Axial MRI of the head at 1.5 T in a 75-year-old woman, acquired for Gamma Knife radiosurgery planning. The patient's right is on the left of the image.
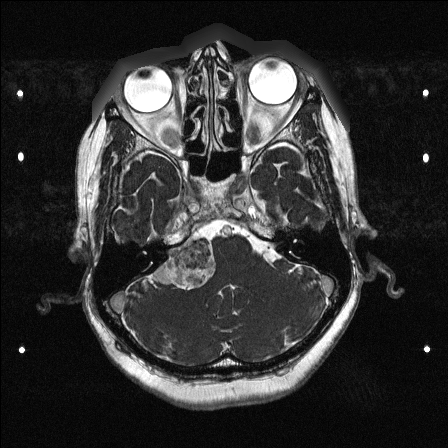
Thin-slice T2-weighted CISS image, slice 30/80 from the bottom; slice spacing 1.5 mm.
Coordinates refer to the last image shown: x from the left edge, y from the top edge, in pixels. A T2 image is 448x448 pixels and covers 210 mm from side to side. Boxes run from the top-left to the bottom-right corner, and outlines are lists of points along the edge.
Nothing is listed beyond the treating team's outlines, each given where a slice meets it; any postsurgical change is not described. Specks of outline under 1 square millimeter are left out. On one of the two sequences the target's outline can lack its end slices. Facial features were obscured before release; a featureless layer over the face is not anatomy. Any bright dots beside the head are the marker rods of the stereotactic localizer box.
There is a right-sided vestibular schwannoma, outline (211 242), (216 268), (214 274), (205 284), (198 288), (185 289), (170 279), (165 271), (169 251), (196 236), (203 236). Longest in-plane diameter 26 mm, perpendicular width 24 mm.
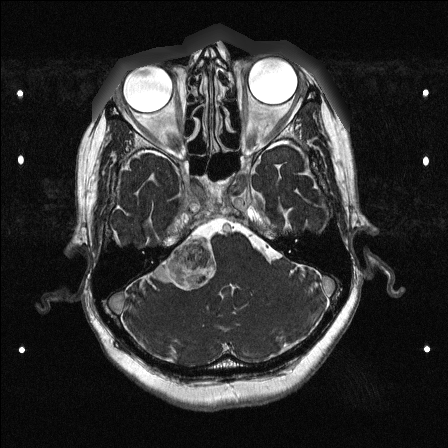
Slice 31 of 80, thin-slice T2-weighted CISS.
Tumor: outline (210 241), (216 264), (214 276), (200 288), (190 291), (181 289), (167 276), (166 259), (178 246), (194 236), (202 235). Longest in-plane diameter 27 mm, perpendicular width 24 mm.
These levels pass through the middle part of a right vestibular schwannoma that spans 22 mm from bottom to top.